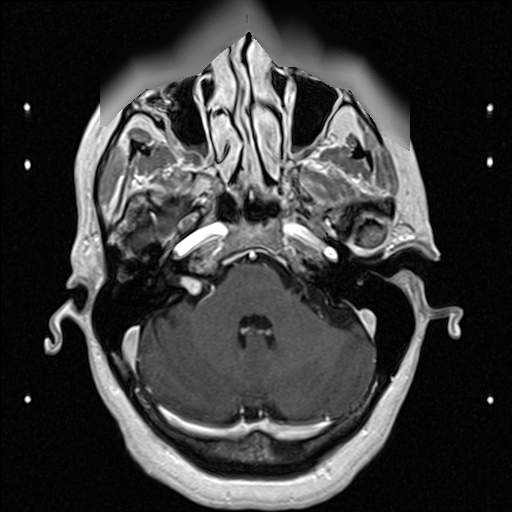
Axial MRI of the head at 1.5 T in a 58-year-old woman, acquired for Gamma Knife radiosurgery planning. The patient's right is on the left of the image.
Contrast-enhanced T1-weighted image, slice 37/120 from the bottom; slice spacing 1.5 mm.
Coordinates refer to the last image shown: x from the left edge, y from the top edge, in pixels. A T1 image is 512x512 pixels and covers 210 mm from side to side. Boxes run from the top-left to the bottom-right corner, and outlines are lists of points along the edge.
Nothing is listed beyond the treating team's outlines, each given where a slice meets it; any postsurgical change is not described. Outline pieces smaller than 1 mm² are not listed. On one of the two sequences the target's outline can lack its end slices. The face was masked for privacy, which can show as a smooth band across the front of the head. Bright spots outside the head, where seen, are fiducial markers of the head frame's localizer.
Right vestibular schwannoma (acoustic neuroma): box {"x1": 181, "y1": 277, "x2": 201, "y2": 294}. It measures 9.2 x 6 mm on this slice (longest diameter and the width at right angles to it). The lesion enhances fairly homogeneously.
Right cochlea: 2 parts, box {"x1": 164, "y1": 266, "x2": 170, "y2": 274}; box {"x1": 171, "y1": 267, "x2": 176, "y2": 272}.
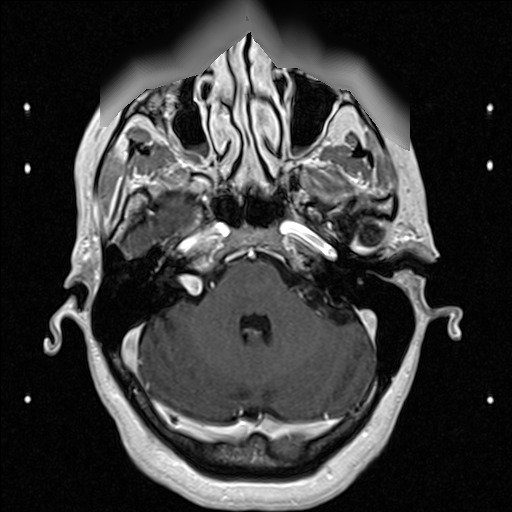
Contrast-enhanced T1-weighted, one slice higher (38/120).
Schwannoma, box {"x1": 179, "y1": 275, "x2": 202, "y2": 295}. It measures 11 x 7.2 mm on this slice (longest diameter and the width at right angles to it). The lesion enhances.
Right cochlea: 2 parts, box {"x1": 164, "y1": 267, "x2": 170, "y2": 275}; box {"x1": 171, "y1": 267, "x2": 175, "y2": 272}.
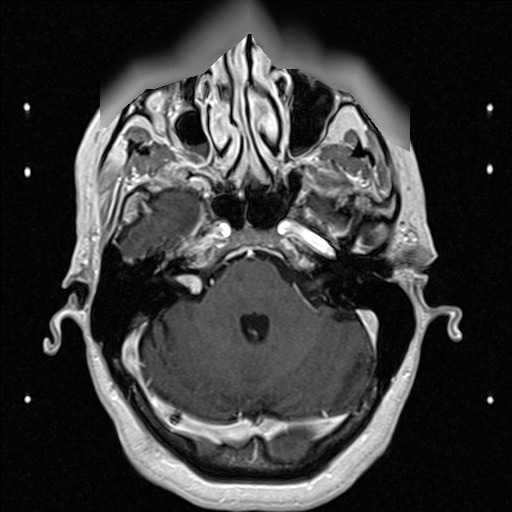
Contrast-enhanced T1-weighted, one slice higher (39/120).
Schwannoma, box {"x1": 177, "y1": 275, "x2": 202, "y2": 293}. It measures 11 x 6.5 mm on this slice (longest diameter and the width at right angles to it).
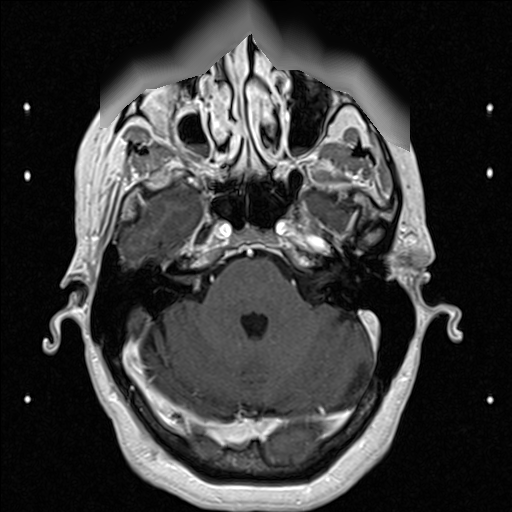
Contrast-enhanced T1-weighted, one slice higher (40/120).
Schwannoma, box {"x1": 184, "y1": 277, "x2": 200, "y2": 289}. It measures 7.2 x 4.3 mm on this slice (longest diameter and the width at right angles to it). This is the highest slice with a tumor outline.
The tumor is at its widest on T1 slice 39: 11 x 6.5 mm. Over all slices it is 7.5 mm tall, with a volume of 0.24 cm³.
At their closest over all slices, the outlines of the tumor and the cochlea are 3.2 mm apart.